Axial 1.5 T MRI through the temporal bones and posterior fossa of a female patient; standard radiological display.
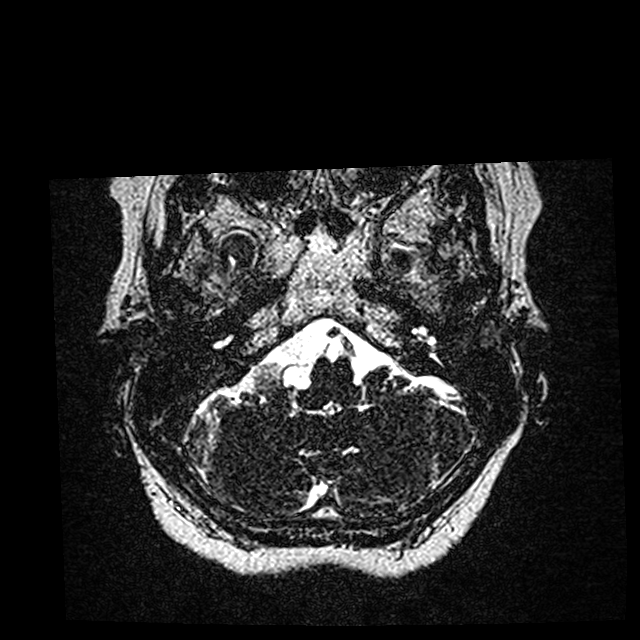
High-resolution T2-weighted (SPACE) image, slice 31/72 from the bottom; slice spacing 0.6 mm.
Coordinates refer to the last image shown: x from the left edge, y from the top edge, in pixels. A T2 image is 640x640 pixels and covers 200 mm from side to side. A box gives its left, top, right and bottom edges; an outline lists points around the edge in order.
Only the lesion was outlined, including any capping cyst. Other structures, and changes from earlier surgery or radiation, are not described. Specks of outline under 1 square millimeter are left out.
Acoustic neuroma (vestibular schwannoma) on the right, box left=255, top=363, right=276, bottom=385. It measures 8.8 x 6.3 mm on this slice (longest diameter and the width at right angles to it). Its signal is lower than that of CSF on this sequence.
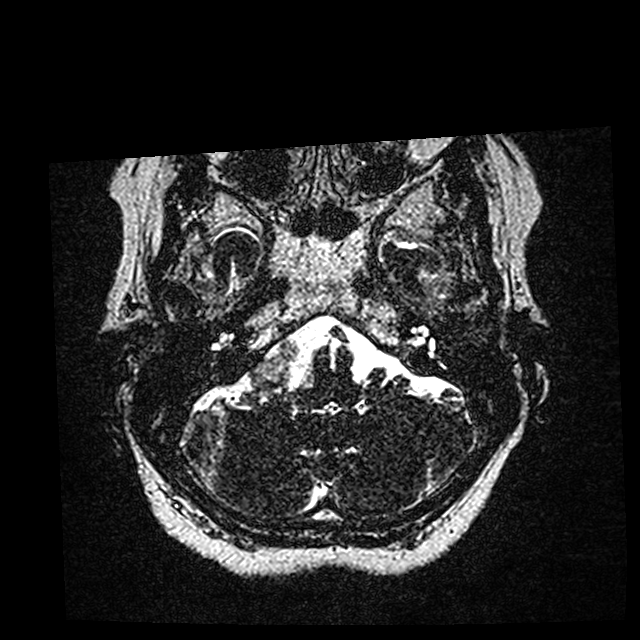
Slice 33 of 72.
Tumor: box left=252, top=343, right=294, bottom=389. It measures 18 x 10 mm on this slice (longest diameter and the width at right angles to it).
These levels pass through the lower part of a right acoustic neuroma (vestibular schwannoma) that spans 20 mm from bottom to top.